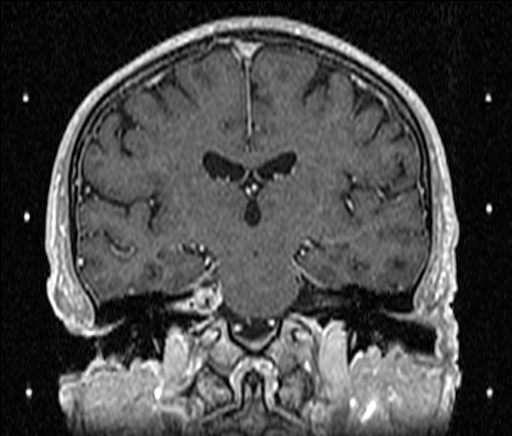
73-year-old male patient. Coronal views rebuilt from the axial 3D planning MRI (1.5 T), patient's right on the left.
Coronal view 1/3 (anterior first), contrast-enhanced T1-weighted.
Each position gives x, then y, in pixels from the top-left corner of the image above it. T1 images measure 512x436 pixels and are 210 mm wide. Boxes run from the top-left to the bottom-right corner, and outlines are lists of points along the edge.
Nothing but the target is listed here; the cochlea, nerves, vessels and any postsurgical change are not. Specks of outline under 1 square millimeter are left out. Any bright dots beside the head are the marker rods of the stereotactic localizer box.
There is a right-sided vestibular schwannoma (acoustic neuroma), box [176, 276, 223, 313]. Transverse 19 mm, craniocaudal 15 mm in this plane. The enhancement is patchy, and part of the lesion stays darker.
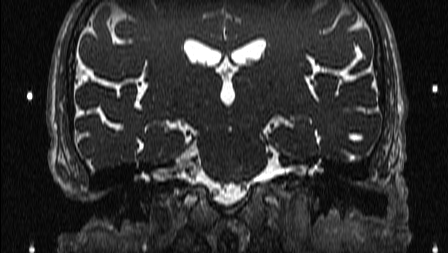
The same plane, thin-slice T2-weighted CISS.
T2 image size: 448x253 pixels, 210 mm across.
The tumor on this image: box [161, 148, 202, 181]. Transverse 19 mm, craniocaudal 15 mm in this plane.
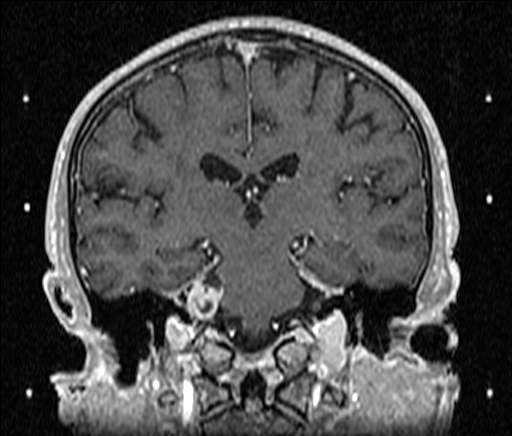
Coronal view 2/3 (anterior first), contrast-enhanced T1-weighted.
The tumor on this image: box [187, 273, 223, 320]. Transverse 15 mm, craniocaudal 19 mm in this plane.
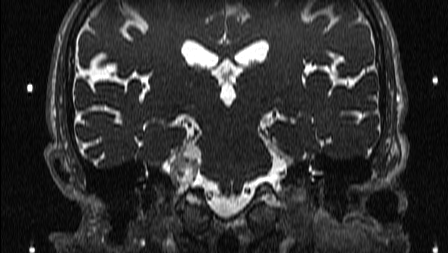
The same plane, thin-slice T2-weighted CISS.
The tumor on this image: box [170, 145, 202, 187]. Transverse 15 mm, craniocaudal 20 mm in this plane.
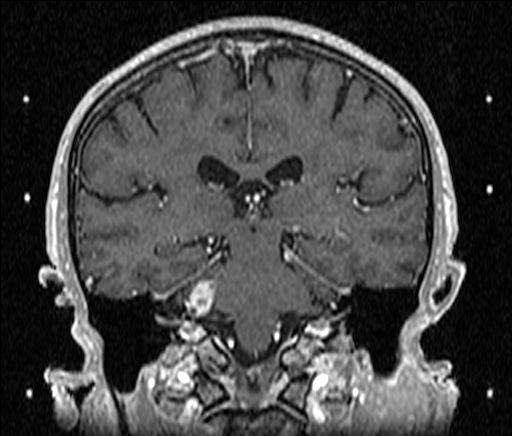
Coronal view 3/3 (anterior first), contrast-enhanced T1-weighted.
The tumor on this image: box [187, 280, 216, 316]. Transverse 12 mm, craniocaudal 15 mm in this plane.
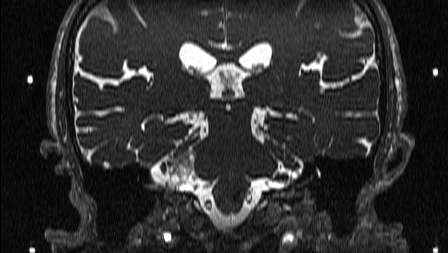
The same plane, thin-slice T2-weighted CISS.
The tumor on this image: box [170, 152, 195, 182]. Transverse 12 mm, craniocaudal 14 mm in this plane.
Overall extent on T1: 20 mm transverse, 17 mm anteroposterior, 20 mm craniocaudal. Volume 2.3 cm³.